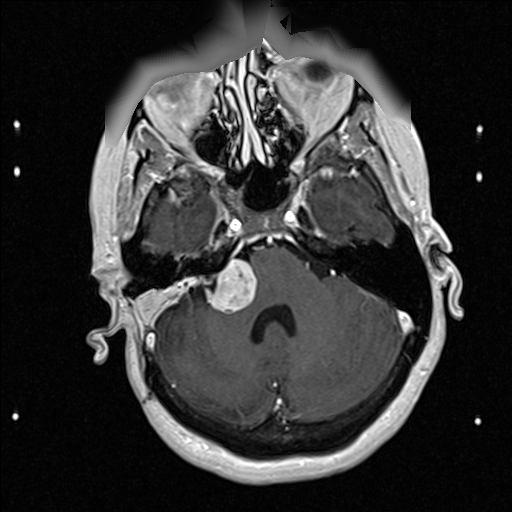
Axial MRI of the head at 1.5 T in a 54-year-old female patient, acquired for Gamma Knife radiosurgery planning. The patient's right is on the left of the image.
Slice 36 of 120, contrast-enhanced T1-weighted (1.5 mm spacing, numbered from below).
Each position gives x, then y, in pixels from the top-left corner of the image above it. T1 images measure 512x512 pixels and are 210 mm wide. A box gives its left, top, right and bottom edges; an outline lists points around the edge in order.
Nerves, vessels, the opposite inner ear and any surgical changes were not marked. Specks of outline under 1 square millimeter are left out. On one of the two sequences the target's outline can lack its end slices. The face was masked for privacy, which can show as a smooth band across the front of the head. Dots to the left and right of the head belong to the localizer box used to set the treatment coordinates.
There is a right-sided vestibular schwannoma, box x1=206, y1=259, x2=257, y2=313. Longest in-plane diameter 23 mm, perpendicular width 18 mm. The lesion enhances.
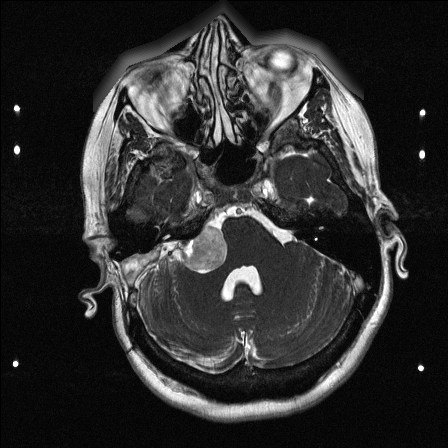
Nearly the same level, high-resolution T2-weighted (CISS), slice 36/80.
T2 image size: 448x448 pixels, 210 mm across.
Schwannoma, box x1=182, y1=226, x2=227, y2=273. Longest in-plane diameter 23 mm, perpendicular width 18 mm. It is darker than the cerebrospinal fluid.
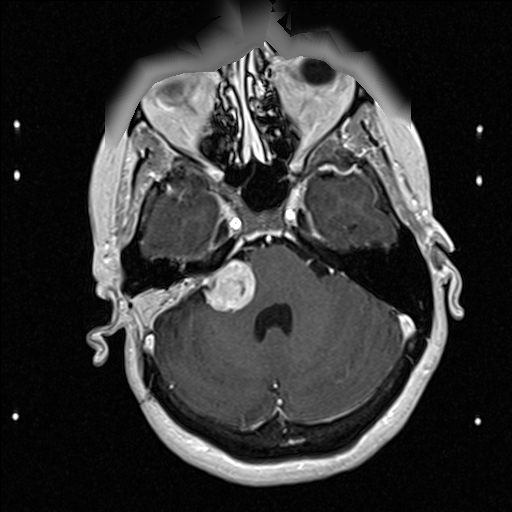
Slice 37 of 120, contrast-enhanced T1-weighted.
Schwannoma, box x1=205, y1=260, x2=256, y2=312. Longest in-plane diameter 23 mm, perpendicular width 19 mm.
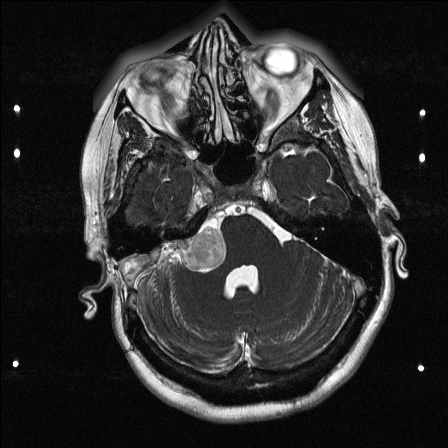
Nearly the same level, high-resolution T2-weighted (CISS), slice 37/80.
Schwannoma, box x1=182, y1=227, x2=226, y2=272. Longest in-plane diameter 23 mm, perpendicular width 19 mm.
Right vestibular schwannoma, 23 x 18 mm at its widest on T1, 22 mm craniocaudally; volume 4.7 cm³.